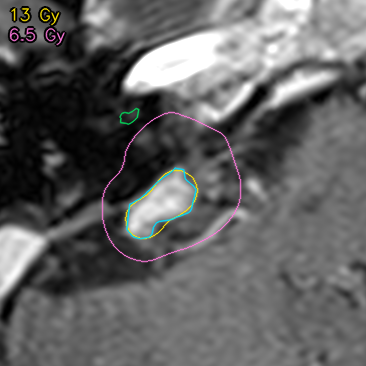
Gamma Knife treatment plan for a 59-year-old female patient, shown on enlarged axial MRI (50 mm across). The patient's right is on the left of the image.
Contrast-enhanced T1-weighted, lower part of the target.
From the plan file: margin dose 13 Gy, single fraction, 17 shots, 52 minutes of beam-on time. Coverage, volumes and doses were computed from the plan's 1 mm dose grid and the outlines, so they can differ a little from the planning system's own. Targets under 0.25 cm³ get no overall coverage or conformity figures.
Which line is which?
A right vestibular schwannoma (acoustic neuroma) is outlined in cyan. The prescription dose of 13 Gy is drawn in yellow and the 6.5 Gy isodose in pink. The green line outlines the right cochlea. On this slice about 97% of the target is inside the prescription isodose. The cochlea lies outside the 6.5 Gy line on this slice.
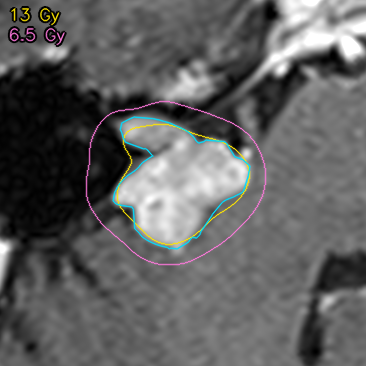
Contrast-enhanced T1-weighted, largest cross-section of the target.
On this slice about 94% of the target is inside the prescription isodose.
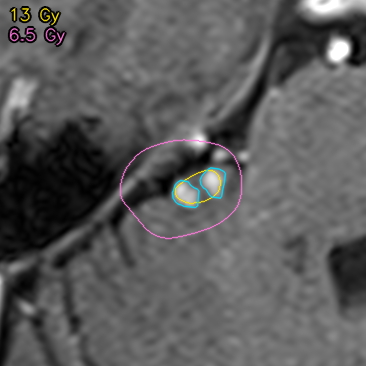
Contrast-enhanced T1-weighted, upper part of the target.
On this slice about 76% of the target is inside the prescription isodose, and the rest lies outside it.
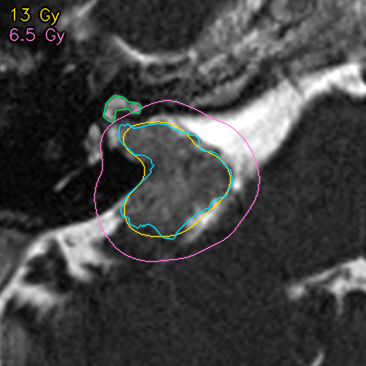
Cochlear level, high-resolution T2-weighted (CISS).
On this slice about 97% of the target is inside the prescription isodose.
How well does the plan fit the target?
Target 1.8 cm³; prescription isodose volume 1.9 cm³; coverage ~93%; selectivity ~0.90; Paddick conformity index ~0.84; gradient index ~2.7; maximum dose ~25 Gy (prescription at the 51% isodose).
Whole-cochlea dose: mean ~4.7 Gy, maximum ~9.4 Gy.